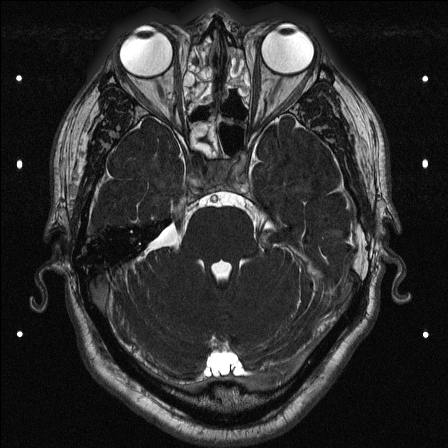
Axial MRI of the head at 1.5 T in a 50-year-old male patient, acquired for Gamma Knife radiosurgery planning. The patient's right is on the left of the image.
Slice 31 of 80, heavily T2-weighted 3D CISS (1.5 mm spacing, numbered from below).
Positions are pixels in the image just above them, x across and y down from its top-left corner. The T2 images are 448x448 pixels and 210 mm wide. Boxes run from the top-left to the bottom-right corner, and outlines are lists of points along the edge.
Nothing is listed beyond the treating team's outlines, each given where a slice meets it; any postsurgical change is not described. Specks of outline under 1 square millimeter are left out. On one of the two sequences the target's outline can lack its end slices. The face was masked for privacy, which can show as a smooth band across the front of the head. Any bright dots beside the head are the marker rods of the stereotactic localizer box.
There is a left-sided acoustic neuroma (vestibular schwannoma), outline [285,236], [284,241], [282,245], [280,244], [274,245], [269,249], [262,248], [260,245], [259,241], [261,234], [263,231], [266,229], [271,229], [282,232]. Longest in-plane diameter 12 mm, perpendicular width 9.4 mm. It is darker than the cerebrospinal fluid.
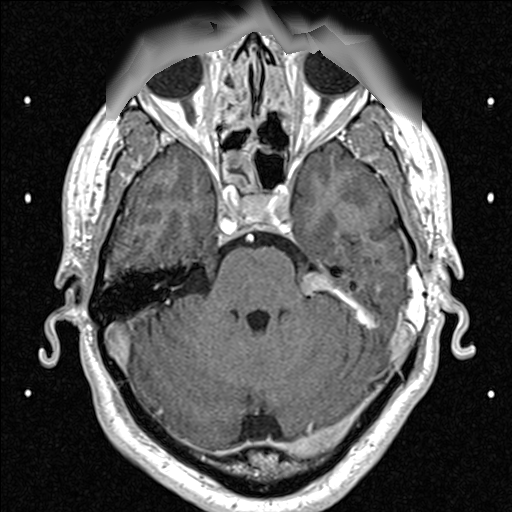
Post-gadolinium T1-weighted image at about the same level (slice 39 of 120).
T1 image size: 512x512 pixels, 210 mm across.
Tumor: outline [301,288], [303,278], [306,275], [310,273], [327,275], [331,277], [333,280], [333,286], [330,292], [327,291], [319,291], [313,296], [305,295], [302,292]. Longest in-plane diameter 14 mm, perpendicular width 10 mm. Enhancement is strong and mostly uniform.
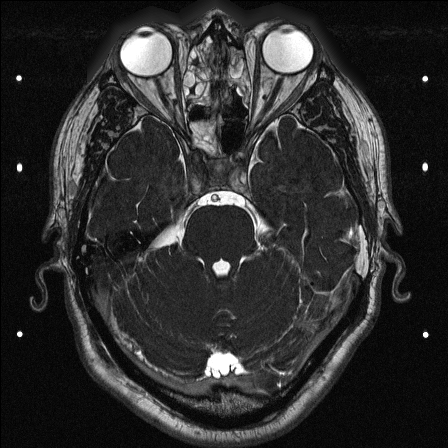
Slice 32 of 80, heavily T2-weighted 3D CISS.
Tumor: outline [275,244], [268,247], [262,246], [260,243], [259,239], [262,234], [268,231], [275,234], [276,237]. Longest in-plane diameter 8.3 mm, perpendicular width 7.7 mm.
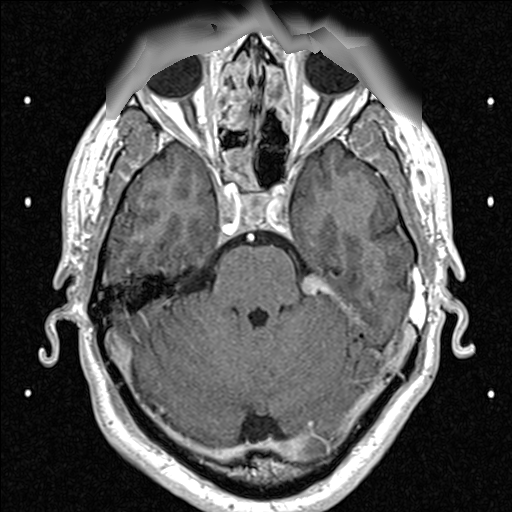
Post-gadolinium T1-weighted image at about the same level (slice 40 of 120).
Tumor: outline [320,291], [318,291], [316,293], [311,295], [305,293], [302,289], [301,285], [305,278], [312,274], [319,277], [322,282]. Longest in-plane diameter 8.7 mm, perpendicular width 8.3 mm. Enhancement is strong and mostly uniform.
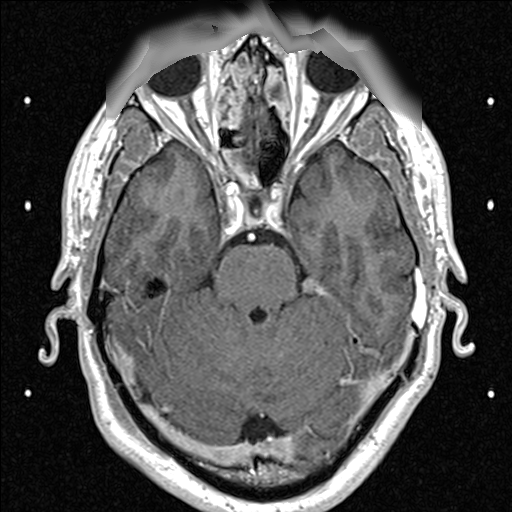
Slice 41 of 120, post-gadolinium T1-weighted.
Tumor: outline [303,291], [303,285], [305,280], [308,278], [314,279], [315,281], [318,281], [318,288], [316,291], [314,290], [306,292]. Longest in-plane diameter 7.1 mm, perpendicular width 6.1 mm. The lesion enhances. This is the highest slice with a tumor outline.
These levels pass through the upper part of a left acoustic neuroma (vestibular schwannoma) that spans 15 mm from bottom to top.